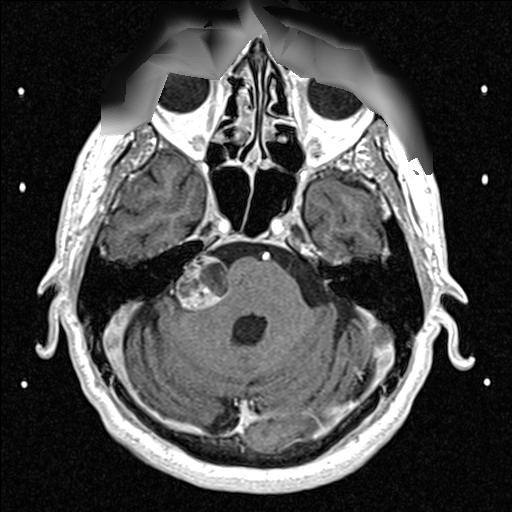
70-year-old man. Axial 1.5 T MRI through the skull base and posterior fossa, done to plan Gamma Knife treatment; right side of the patient on the left.
Post-gadolinium T1-weighted, slice 37 of 120 (counted upward, 1.5 mm apart).
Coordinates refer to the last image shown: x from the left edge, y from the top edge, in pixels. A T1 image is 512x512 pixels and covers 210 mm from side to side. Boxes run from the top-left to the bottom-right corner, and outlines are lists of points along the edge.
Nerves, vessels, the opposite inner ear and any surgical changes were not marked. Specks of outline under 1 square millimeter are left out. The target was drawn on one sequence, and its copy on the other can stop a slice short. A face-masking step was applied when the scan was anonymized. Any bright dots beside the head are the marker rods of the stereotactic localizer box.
On the patient's right side there is a vestibular schwannoma (acoustic neuroma): box {"left": 176, "top": 256, "right": 229, "bottom": 311}. Longest in-plane diameter 25 mm, perpendicular width 21 mm. It is largely non-enhancing inside, a cystic-looking pattern.
This level passes through the middle part of a right vestibular schwannoma (acoustic neuroma) that spans 28 mm from bottom to top.